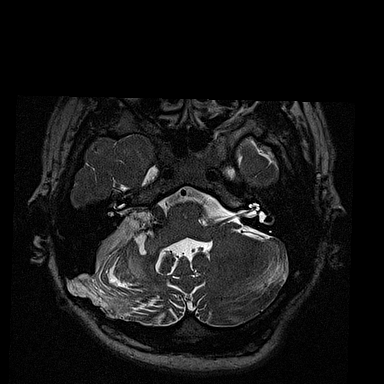
Axial 3 T MRI through the temporal bones and posterior fossa of a male patient; standard radiological display.
T2-weighted 3D SPACE image, slice 24/56 from the bottom; slice spacing 0.5 mm.
FINDINGS:
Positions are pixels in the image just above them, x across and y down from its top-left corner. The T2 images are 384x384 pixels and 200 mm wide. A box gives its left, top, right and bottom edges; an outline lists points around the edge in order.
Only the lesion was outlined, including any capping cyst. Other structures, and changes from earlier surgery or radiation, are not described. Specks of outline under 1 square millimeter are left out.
Acoustic neuroma (vestibular schwannoma) on the right, outline [165, 219], [165, 213], [163, 212], [163, 209], [158, 205], [133, 207], [130, 209], [131, 212], [149, 212], [150, 215], [157, 220], [157, 222], [162, 222]. It measures 19 x 8.6 mm on this slice (longest diameter and the width at right angles to it). Compared with the bright fluid it appears gray.
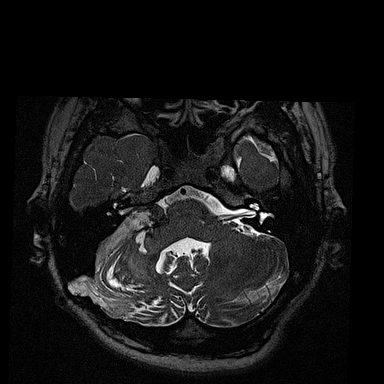
1 mm higher: slice 26/56.
The tumor on this image: outline [165, 219], [165, 210], [160, 205], [154, 204], [154, 205], [148, 205], [148, 206], [134, 207], [134, 211], [151, 212], [152, 218], [156, 222], [162, 222]. It measures 17 x 8.9 mm on this slice (longest diameter and the width at right angles to it).
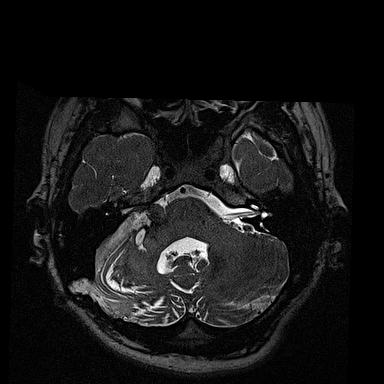
1 mm higher: slice 28/56.
The tumor on this image: outline [134, 207], [134, 210], [138, 211], [138, 212], [143, 212], [143, 210], [149, 211], [149, 217], [155, 224], [161, 225], [166, 220], [165, 209], [161, 205], [152, 204], [152, 205], [148, 205], [148, 206]. It measures 18 x 10 mm on this slice (longest diameter and the width at right angles to it). Its signal is lower than that of CSF on this sequence.
Summary:
These levels pass through the middle part of a right acoustic neuroma (vestibular schwannoma) that spans 12 mm from bottom to top.